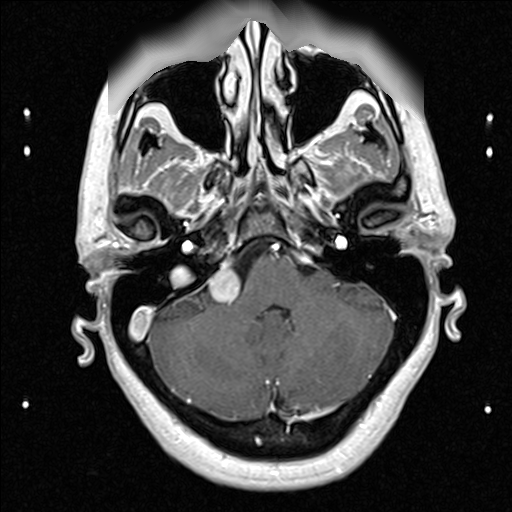
54-year-old female patient. Axial 1.5 T MRI through the skull base and posterior fossa, done to plan Gamma Knife treatment; right side of the patient on the left.
Post-gadolinium T1-weighted image, slice 35/120 from the bottom; slice spacing 1.5 mm.
FINDINGS:
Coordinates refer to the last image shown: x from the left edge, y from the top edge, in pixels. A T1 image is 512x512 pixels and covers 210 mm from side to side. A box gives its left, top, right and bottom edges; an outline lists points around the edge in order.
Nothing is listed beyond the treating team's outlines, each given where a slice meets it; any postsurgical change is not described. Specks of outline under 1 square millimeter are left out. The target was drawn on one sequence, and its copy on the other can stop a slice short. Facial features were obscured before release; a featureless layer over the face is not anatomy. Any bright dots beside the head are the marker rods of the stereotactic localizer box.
Vestibular schwannoma (acoustic neuroma) on the right, outline [209, 282], [220, 270], [225, 268], [230, 269], [237, 276], [240, 284], [238, 295], [234, 301], [225, 302], [219, 302], [212, 296]. It measures 14 x 13 mm on this slice (longest diameter and the width at right angles to it). Enhancement is strong and mostly uniform.
IMPRESSION:
This level passes through the lower part of the tumor, which is 21 mm tall in all.